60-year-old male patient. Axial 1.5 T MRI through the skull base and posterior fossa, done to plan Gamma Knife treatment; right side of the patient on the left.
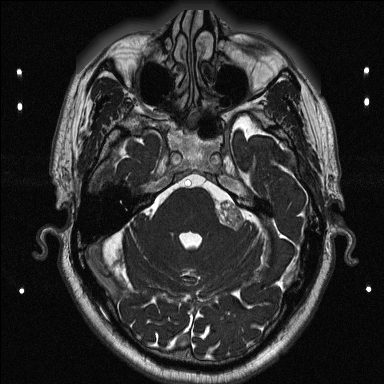
Heavily T2-weighted 3D CISS, slice 26 of 80 (counted upward, 1.5 mm apart).
FINDINGS:
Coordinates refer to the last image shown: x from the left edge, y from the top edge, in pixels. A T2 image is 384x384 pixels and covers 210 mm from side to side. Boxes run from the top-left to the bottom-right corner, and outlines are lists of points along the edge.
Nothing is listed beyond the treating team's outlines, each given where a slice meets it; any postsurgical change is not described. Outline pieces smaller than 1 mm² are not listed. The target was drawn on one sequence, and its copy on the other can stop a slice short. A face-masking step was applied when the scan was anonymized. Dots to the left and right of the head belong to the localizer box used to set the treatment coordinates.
There is a left-sided vestibular schwannoma, box left=215, top=200, right=244, bottom=230. It measures 18 x 13 mm on this slice (longest diameter and the width at right angles to it).
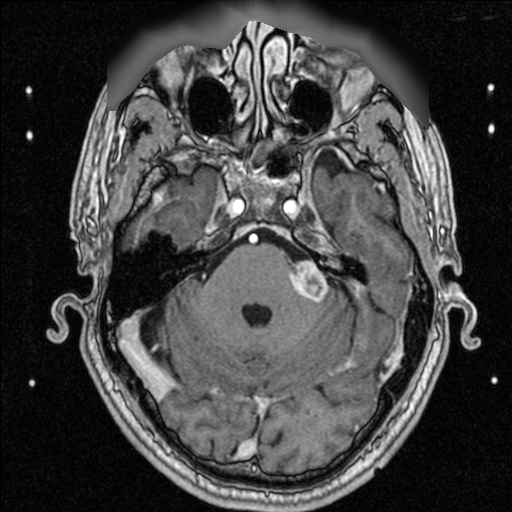
Post-gadolinium T1-weighted image at about the same level (slice 35 of 120).
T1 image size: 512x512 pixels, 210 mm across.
Tumor: box left=289, top=261, right=328, bottom=303. It measures 19 x 13 mm on this slice (longest diameter and the width at right angles to it). The enhancement is patchy, and part of the lesion stays darker.
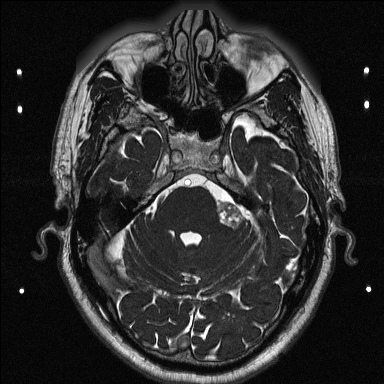
Slice 27 of 80, heavily T2-weighted 3D CISS.
Tumor: box left=217, top=202, right=243, bottom=228. It measures 16 x 12 mm on this slice (longest diameter and the width at right angles to it).
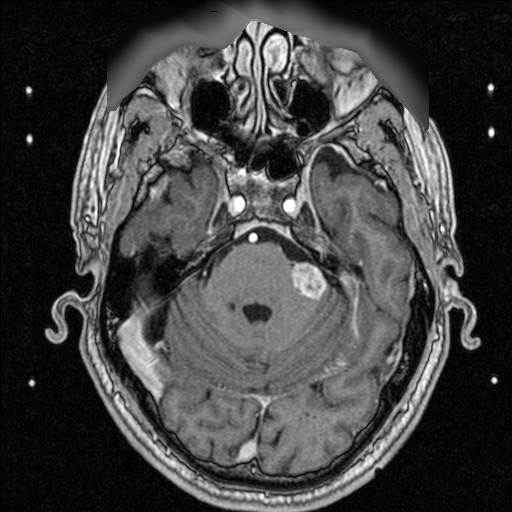
Post-gadolinium T1-weighted image at about the same level (slice 36 of 120).
Tumor: box left=291, top=263, right=327, bottom=300. It measures 18 x 13 mm on this slice (longest diameter and the width at right angles to it). It enhances and is brighter than brain.
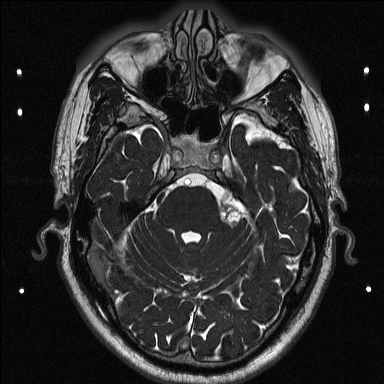
Slice 28 of 80, heavily T2-weighted 3D CISS.
Tumor: box left=219, top=205, right=241, bottom=226. It measures 12 x 10 mm on this slice (longest diameter and the width at right angles to it).
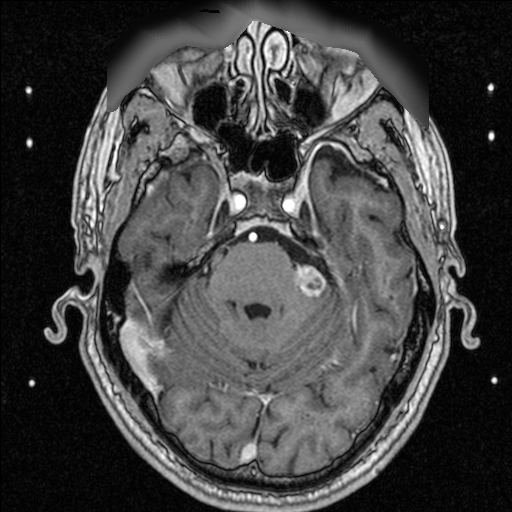
Post-gadolinium T1-weighted image at about the same level (slice 37 of 120).
Tumor: box left=294, top=266, right=326, bottom=297. It measures 14 x 11 mm on this slice (longest diameter and the width at right angles to it). Enhancement is heterogeneous, with some poorly enhancing parts.
Impression:
These levels pass through the upper part of the tumor, which is 21 mm tall in all.